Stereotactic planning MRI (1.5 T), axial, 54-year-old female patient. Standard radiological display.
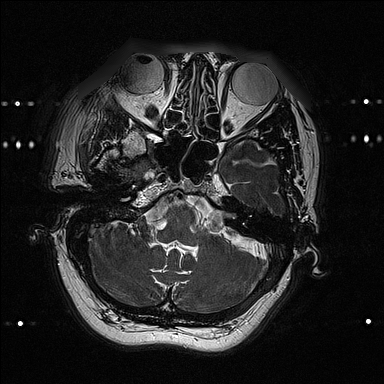
Slice 20 of 40, thin-slice T2-weighted TSE (1.5 mm spacing, numbered from below).
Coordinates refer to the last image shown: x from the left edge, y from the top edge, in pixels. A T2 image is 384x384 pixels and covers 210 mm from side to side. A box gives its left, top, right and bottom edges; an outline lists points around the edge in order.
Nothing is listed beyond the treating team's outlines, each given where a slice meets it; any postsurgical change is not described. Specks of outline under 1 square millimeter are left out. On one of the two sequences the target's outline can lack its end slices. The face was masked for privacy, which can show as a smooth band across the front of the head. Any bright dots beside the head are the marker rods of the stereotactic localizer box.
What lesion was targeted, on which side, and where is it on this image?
Vestibular schwannoma (acoustic neuroma) on the left, outline (222, 210), (228, 217), (227, 220), (224, 221), (221, 230), (217, 232), (210, 230), (208, 228), (206, 223), (208, 214), (211, 211), (215, 209). On this slice it is 13 mm along its longest axis and 12 mm across. It is darker than the cerebrospinal fluid.
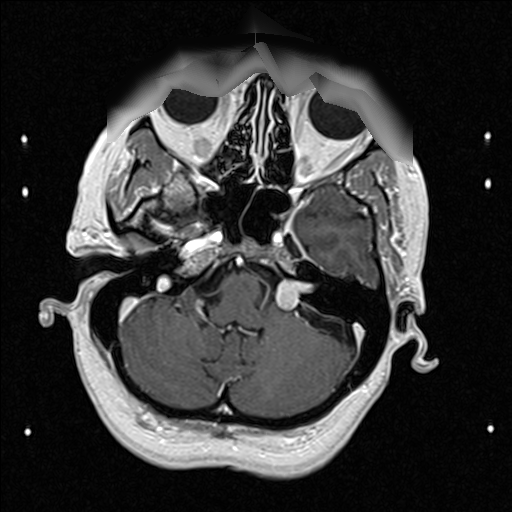
The matching contrast-enhanced T1-weighted slice (35 of 120).
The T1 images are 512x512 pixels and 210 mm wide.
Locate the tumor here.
The tumor on this image: outline (278, 305), (276, 300), (276, 294), (278, 286), (282, 282), (296, 281), (312, 285), (309, 289), (309, 292), (299, 292), (298, 303), (292, 309), (285, 309). On this slice it is 16 mm along its longest axis and 12 mm across. The lesion enhances fairly homogeneously.
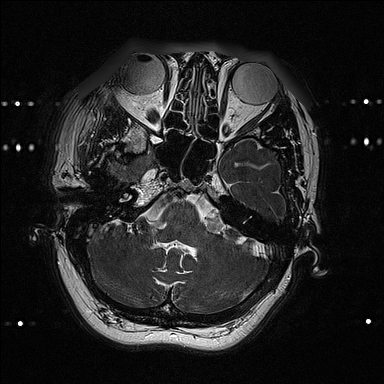
Slice 21 of 40, thin-slice T2-weighted TSE.
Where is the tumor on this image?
The tumor on this image: outline (216, 232), (209, 229), (206, 223), (206, 218), (208, 213), (215, 209), (219, 210), (223, 221), (221, 228), (220, 230). On this slice it is 12 mm along its longest axis and 9.3 mm across.
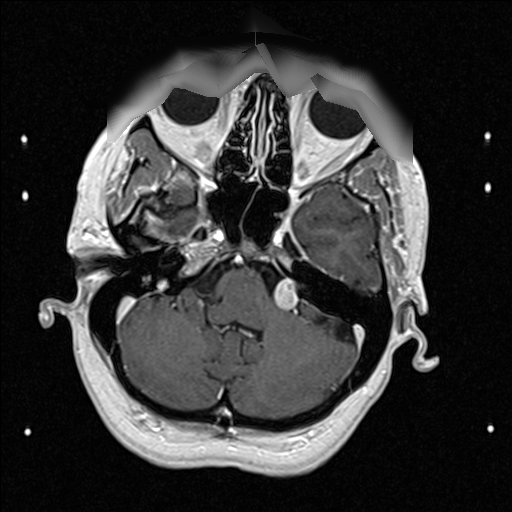
The matching contrast-enhanced T1-weighted slice (36 of 120).
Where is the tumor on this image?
The tumor on this image: outline (294, 308), (288, 310), (281, 308), (277, 306), (275, 300), (275, 292), (277, 286), (280, 282), (286, 279), (290, 279), (294, 282), (298, 302). On this slice it is 13 mm along its longest axis and 9.4 mm across.
These levels pass through the middle part of the tumor, which is 12 mm tall in all.